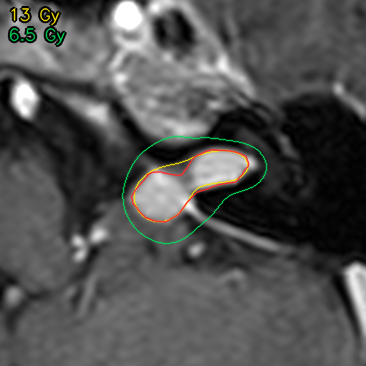
Close-up axial MR images (50 mm field) with the lines of a single-session Gamma Knife plan; 54-year-old female patient, patient's left on the viewer's right.
Post-gadolinium T1-weighted, lower part of the target.
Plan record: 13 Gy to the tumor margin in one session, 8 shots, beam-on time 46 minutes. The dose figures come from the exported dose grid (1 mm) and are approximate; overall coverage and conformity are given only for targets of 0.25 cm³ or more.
The red line is the outline of the target, a left vestibular schwannoma. The yellow line is the prescription isodose, 13 Gy, and the green line is half of it, 6.5 Gy. The prescription line covers about 96% of the target on this slice.
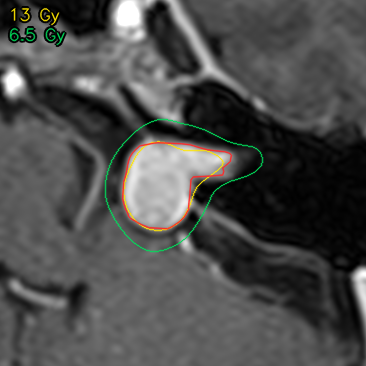
Level of the largest cross-section, post-gadolinium T1-weighted.
The prescription line covers about 92% of the target on this slice.
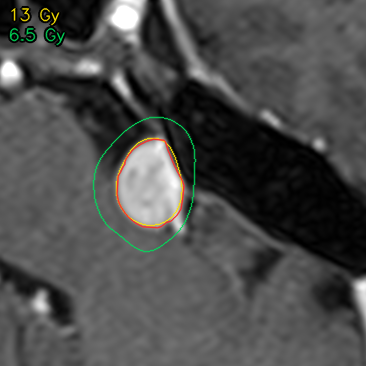
Upper level, post-gadolinium T1-weighted.
The prescription line covers about 98% of the target on this slice.
The 13 Gy line is the 49% isodose (maximum about 26 Gy). It encloses 0.85 cm³ and covers about 93% of the 0.85 cm³ target, with selectivity near 0.93, a Paddick index near 0.86 and a gradient index near 2.8.